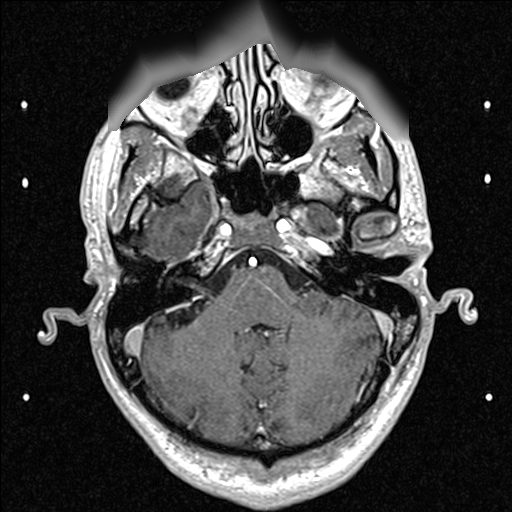
Stereotactic planning MRI (1.5 T), axial, 42-year-old man. Standard radiological display.
Contrast-enhanced T1-weighted image, slice 36/160 from the bottom; slice spacing 1 mm.
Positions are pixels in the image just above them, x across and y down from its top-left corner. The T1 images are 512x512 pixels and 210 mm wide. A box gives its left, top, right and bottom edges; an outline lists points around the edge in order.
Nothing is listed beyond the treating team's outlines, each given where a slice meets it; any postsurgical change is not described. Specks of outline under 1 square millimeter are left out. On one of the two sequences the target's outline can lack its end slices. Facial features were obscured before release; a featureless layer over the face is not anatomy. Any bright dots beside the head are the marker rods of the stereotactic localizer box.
Cochlea on the left, box {"x1": 329, "y1": 261, "x2": 339, "y2": 267}.
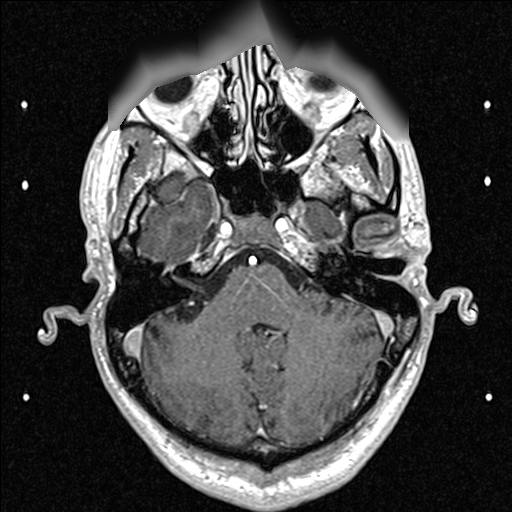
Next slice up, contrast-enhanced T1-weighted (37 of 160).
Cochlea on the left, box {"x1": 328, "y1": 259, "x2": 340, "y2": 267}.
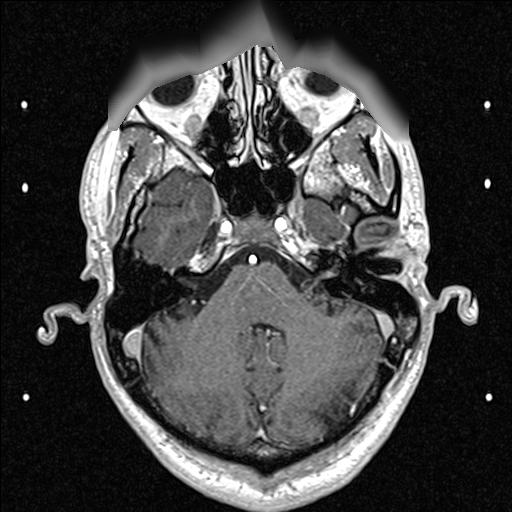
Next slice up, contrast-enhanced T1-weighted (38 of 160).
Left vestibular schwannoma: box {"x1": 326, "y1": 271, "x2": 334, "y2": 277}. On this slice it is 3.1 mm along its longest axis and 2.4 mm across. It is bright after contrast. This slice clips the lower edge of the tumor.
Cochlea on the left, box {"x1": 328, "y1": 259, "x2": 341, "y2": 269}.
These levels pass through the lower part of the tumor, which is 5 mm tall in all.
The shortest distance from the tumor to the cochlea, over all slices, is 1.7 mm.